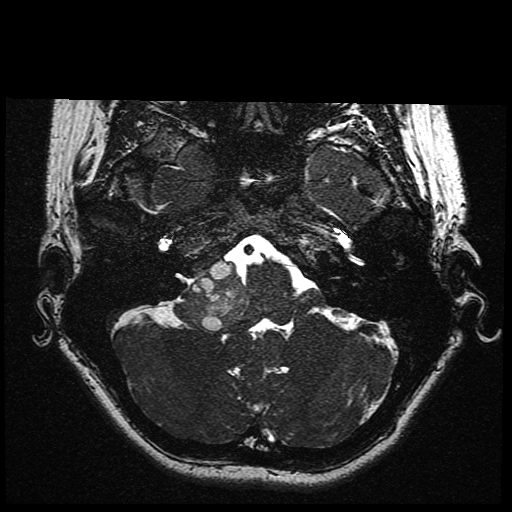
Routine clinical MRI of the inner ear region (axial, 1.5 T), woman; right side of the patient on the left.
Slice 35 of 96, heavily T2-weighted 3D FIESTA (0.4 mm spacing, numbered from below).
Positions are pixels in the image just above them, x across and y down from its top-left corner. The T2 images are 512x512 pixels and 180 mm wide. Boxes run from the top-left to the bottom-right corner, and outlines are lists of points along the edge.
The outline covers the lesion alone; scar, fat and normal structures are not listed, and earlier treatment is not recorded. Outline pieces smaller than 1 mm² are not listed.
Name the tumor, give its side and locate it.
Right vestibular schwannoma: box x1=174, y1=262, x2=249, y2=332. Longest in-plane diameter 28 mm, perpendicular width 21 mm. Compared with the bright fluid it appears gray.
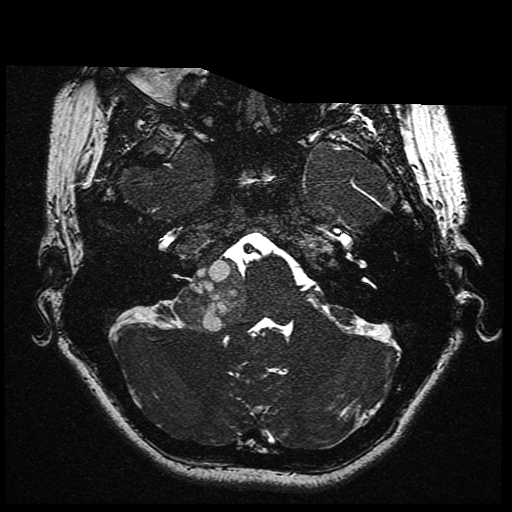
Slice 38 of 96, 1.2 mm higher.
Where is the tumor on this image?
Schwannoma, box x1=174, y1=259, x2=246, y2=332. Longest in-plane diameter 29 mm, perpendicular width 23 mm. Compared with the bright fluid it appears gray.
These levels pass through the middle part of the tumor, which is 33 mm tall in all.